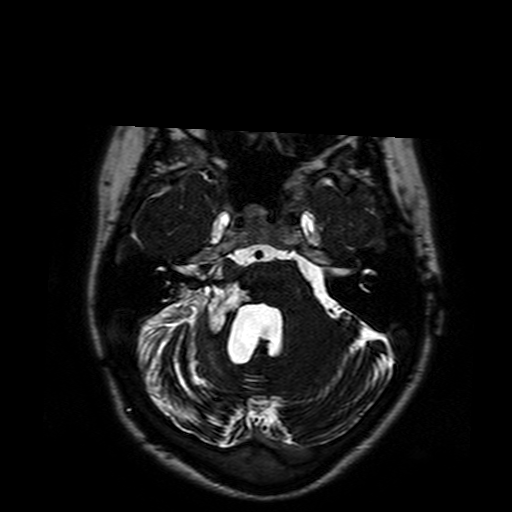
Routine clinical MRI of the inner ear region (axial, 1.5 T), female patient; right side of the patient on the left.
High-resolution T2-weighted (DRIVE), slice 45 of 77 (counted upward, 0.7 mm apart).
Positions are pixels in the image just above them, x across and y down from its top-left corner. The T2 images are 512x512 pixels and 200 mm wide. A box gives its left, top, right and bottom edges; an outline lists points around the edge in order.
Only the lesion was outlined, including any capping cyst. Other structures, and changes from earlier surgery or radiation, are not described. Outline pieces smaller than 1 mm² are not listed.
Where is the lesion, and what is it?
Acoustic neuroma (vestibular schwannoma) on the right, outline [227, 256], [214, 265], [199, 264], [200, 271], [215, 280], [213, 297], [208, 305], [208, 325], [214, 335], [224, 329], [228, 312], [236, 310], [243, 303], [250, 302], [248, 290], [243, 290], [239, 286], [245, 270]. On this slice it is 31 mm along its longest axis and 22 mm across.
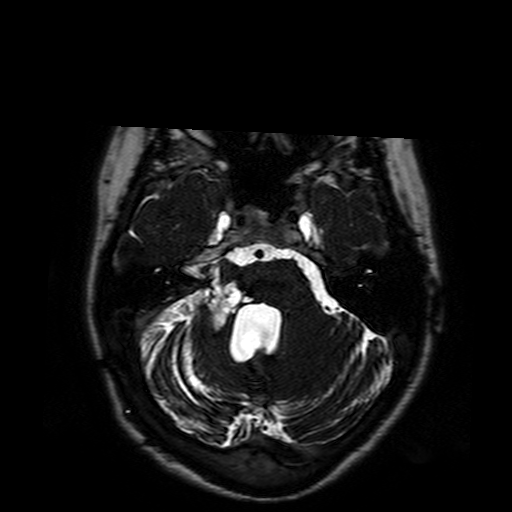
1.4 mm higher: slice 47/77.
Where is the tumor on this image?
Schwannoma, outline [225, 259], [201, 269], [201, 273], [214, 280], [211, 282], [213, 299], [207, 304], [213, 318], [214, 331], [225, 327], [228, 318], [240, 304], [251, 301], [237, 287], [236, 278], [240, 268]. On this slice it is 28 mm along its longest axis and 21 mm across.
The tumor is at its widest on slice 45: 31 x 22 mm. Over all slices it is 13 mm tall, with a volume of 2.4 cm³.